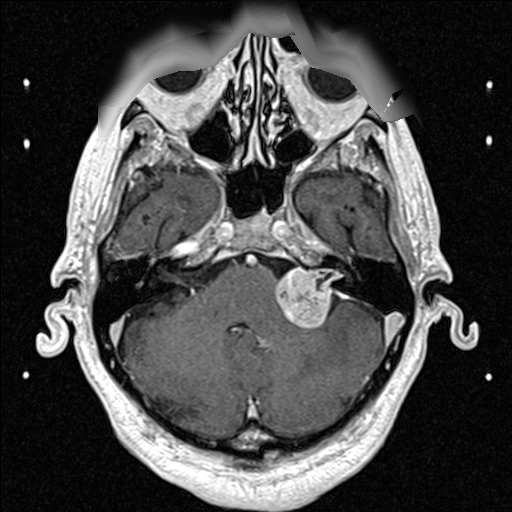
Stereotactic planning MRI (1.5 T), axial, 84-year-old male patient. Standard radiological display.
Slice 34 of 120, contrast-enhanced T1-weighted 3D gradient-echo (1.5 mm spacing, numbered from below).
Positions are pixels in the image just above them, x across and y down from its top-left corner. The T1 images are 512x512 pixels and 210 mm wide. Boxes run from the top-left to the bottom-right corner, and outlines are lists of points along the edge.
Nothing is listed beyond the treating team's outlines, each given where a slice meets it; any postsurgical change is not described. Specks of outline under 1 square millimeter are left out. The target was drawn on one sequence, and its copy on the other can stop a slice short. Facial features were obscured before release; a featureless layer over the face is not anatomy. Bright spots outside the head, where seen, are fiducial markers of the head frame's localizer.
Left vestibular schwannoma: outline (344, 275), (329, 286), (330, 305), (321, 326), (314, 329), (302, 328), (286, 318), (275, 295), (276, 286), (285, 275), (298, 269), (332, 269). On this slice it is 30 mm along its longest axis and 26 mm across. It enhances and is brighter than brain.
This level passes through the middle part of a left vestibular schwannoma that spans 30 mm from bottom to top.